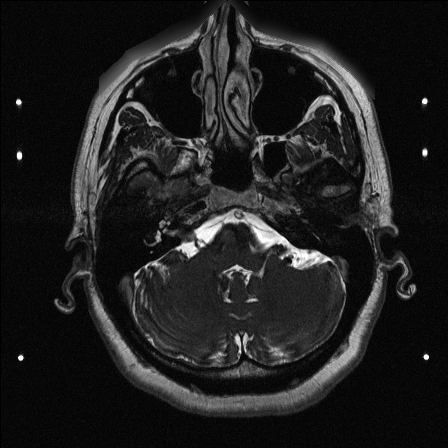
MRI through the posterior fossa, axial plane, 1.5 T. 48-year-old woman; planning study for stereotactic radiosurgery. Anterior is up and the patient's left is on the viewer's right.
Slice 31 of 80, high-resolution T2-weighted (CISS) (1.5 mm spacing, numbered from below).
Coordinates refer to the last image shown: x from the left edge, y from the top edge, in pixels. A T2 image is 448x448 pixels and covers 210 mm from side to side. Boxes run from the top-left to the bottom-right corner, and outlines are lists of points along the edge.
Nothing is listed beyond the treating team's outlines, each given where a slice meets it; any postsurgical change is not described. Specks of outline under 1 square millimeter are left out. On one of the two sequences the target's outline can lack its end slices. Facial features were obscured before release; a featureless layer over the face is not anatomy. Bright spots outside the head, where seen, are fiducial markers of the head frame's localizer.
On the patient's right side there is a vestibular schwannoma: box {"x1": 177, "y1": 230, "x2": 195, "y2": 242}. On this slice it is 8.5 mm along its longest axis and 5.4 mm across. It is darker than the cerebrospinal fluid.
Cochlea on the right, box {"x1": 159, "y1": 220, "x2": 171, "y2": 229}.
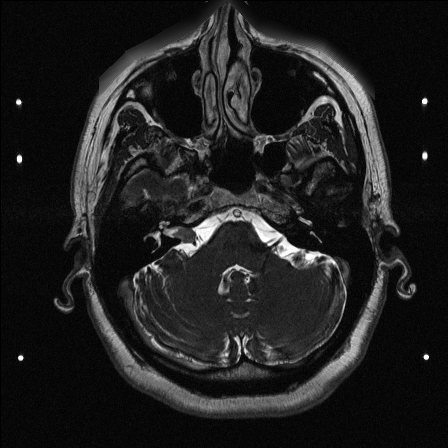
High-resolution T2-weighted (CISS), one slice higher (32/80).
The tumor on this image: box {"x1": 171, "y1": 228, "x2": 196, "y2": 243}. On this slice it is 12 mm along its longest axis and 7.2 mm across.
Cochlea on the right, box {"x1": 159, "y1": 220, "x2": 170, "y2": 229}.
These levels pass through the lower part of the tumor, which is 9 mm tall in all.
At their closest over all slices, the outlines of the tumor and the cochlea are 3.9 mm apart.